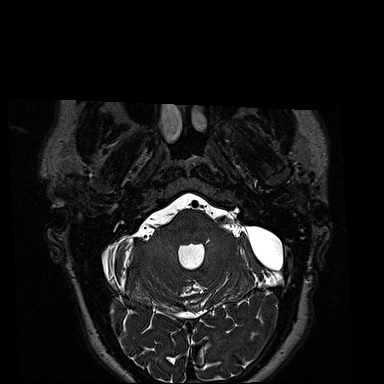
Axial MRI of the internal auditory canals at 3 T in a man, from routine clinical care. The patient's right is on the left of the image.
Slice 13 of 56, heavily T2-weighted (0.6 mm spacing, numbered from below).
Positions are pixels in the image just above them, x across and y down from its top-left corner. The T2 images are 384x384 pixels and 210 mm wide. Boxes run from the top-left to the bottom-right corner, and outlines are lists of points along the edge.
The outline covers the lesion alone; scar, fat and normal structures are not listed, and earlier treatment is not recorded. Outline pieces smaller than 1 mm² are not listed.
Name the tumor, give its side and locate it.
There is a left-sided acoustic neuroma (vestibular schwannoma), box {"left": 215, "top": 215, "right": 234, "bottom": 225}. Longest in-plane diameter 10 mm, perpendicular width 5.9 mm. Its signal is lower than that of CSF on this sequence.
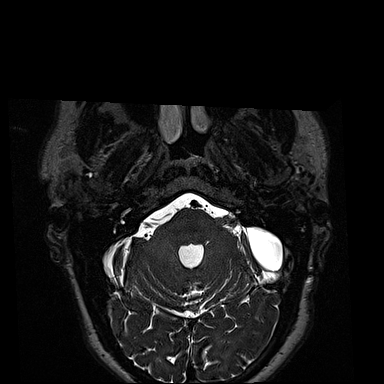
Slice 15 of 56.
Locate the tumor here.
The tumor on this image: box {"left": 216, "top": 216, "right": 237, "bottom": 227}. Longest in-plane diameter 12 mm, perpendicular width 6 mm.
These levels pass through the lower part of a left acoustic neuroma (vestibular schwannoma) that spans 14 mm from bottom to top.